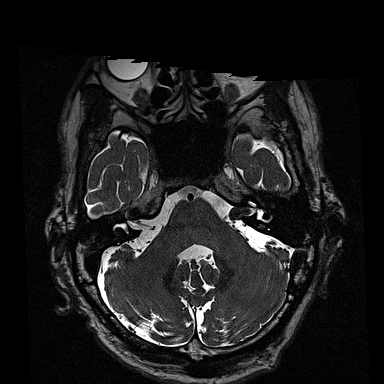
Axial MRI of the internal auditory canals at 3 T in a male patient, from routine clinical care. The patient's right is on the left of the image.
Heavily T2-weighted, slice 37 of 72 (counted upward, 0.5 mm apart).
Findings:
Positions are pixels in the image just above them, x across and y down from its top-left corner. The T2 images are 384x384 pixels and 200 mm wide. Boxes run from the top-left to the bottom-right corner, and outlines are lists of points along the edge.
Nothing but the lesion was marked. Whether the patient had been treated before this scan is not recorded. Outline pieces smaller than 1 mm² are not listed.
On the patient's left side there is a vestibular schwannoma: outline (229,217), (232,220), (239,220), (242,217), (247,216), (251,211), (249,208), (232,208), (229,213). It measures 12 x 6.9 mm on this slice (longest diameter and the width at right angles to it). Its signal is lower than that of CSF on this sequence.
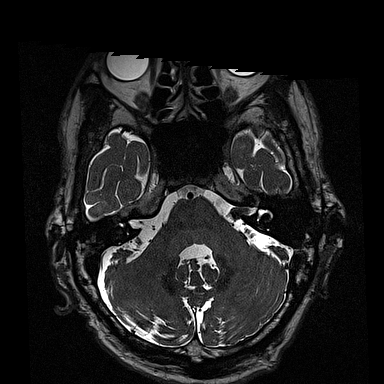
Slice 39 of 72, 1 mm higher.
The tumor on this image: outline (248,208), (236,207), (236,208), (231,209), (230,214), (232,215), (234,220), (238,220), (239,218), (241,218), (241,216), (243,214), (246,214), (248,212). It measures 9.8 x 6.7 mm on this slice (longest diameter and the width at right angles to it).
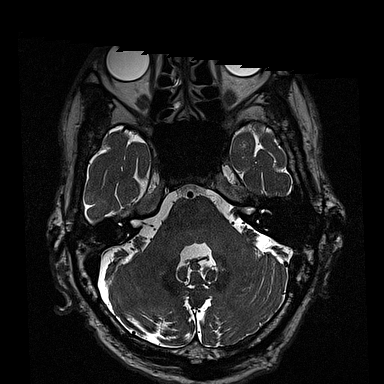
Slice 41 of 72, 1 mm higher.
The tumor on this image: box (x1=232 y1=208 x2=238 y2=212). It measures 3.4 x 2.9 mm on this slice (longest diameter and the width at right angles to it). This is the highest slice with a tumor outline.
Summary:
These levels pass through the upper part of the tumor, which is 6.5 mm tall in all.